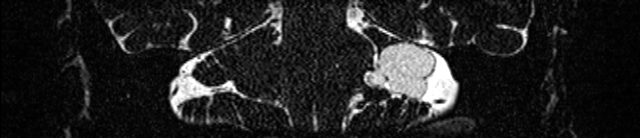
Coronal 1.5 T MRI through the temporal bones and posterior fossa of a male patient; standard radiological display. These are multiplanar reformats.
Slice 69 of 100, thin-slice T2-weighted (0.4 mm spacing, numbered from anterior to posterior).
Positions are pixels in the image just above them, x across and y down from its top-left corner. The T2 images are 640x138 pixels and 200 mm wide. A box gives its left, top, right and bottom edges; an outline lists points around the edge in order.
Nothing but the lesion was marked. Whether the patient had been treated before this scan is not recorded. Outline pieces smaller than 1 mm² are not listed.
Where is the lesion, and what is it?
Left acoustic neuroma (vestibular schwannoma): outline (372, 53), (376, 61), (366, 76), (371, 84), (384, 84), (388, 88), (387, 92), (404, 94), (407, 98), (423, 97), (427, 89), (426, 78), (433, 73), (435, 58), (427, 47), (398, 43). Longest in-plane diameter 22 mm, perpendicular width 19 mm.
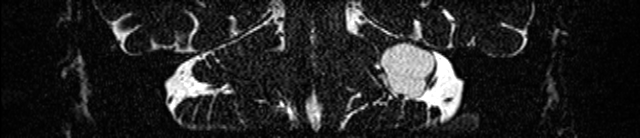
1.2 mm further back: slice 72/100.
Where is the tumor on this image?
Schwannoma, outline (375, 53), (380, 72), (374, 74), (373, 79), (377, 79), (379, 84), (389, 86), (389, 92), (402, 94), (407, 98), (422, 97), (427, 89), (426, 80), (435, 68), (435, 58), (431, 51), (415, 44), (398, 43). Longest in-plane diameter 20 mm, perpendicular width 19 mm.
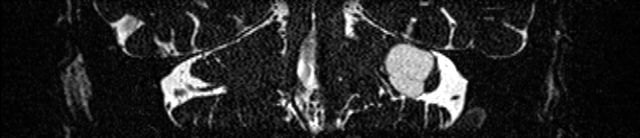
1.2 mm further back: slice 75/100.
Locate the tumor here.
Schwannoma, outline (383, 50), (380, 53), (381, 69), (392, 91), (407, 98), (415, 98), (423, 94), (428, 77), (432, 76), (435, 68), (433, 55), (420, 46), (411, 44), (397, 44). Longest in-plane diameter 18 mm, perpendicular width 17 mm.
These levels pass through the back part of the tumor, which measures 29 mm from front to back in all.